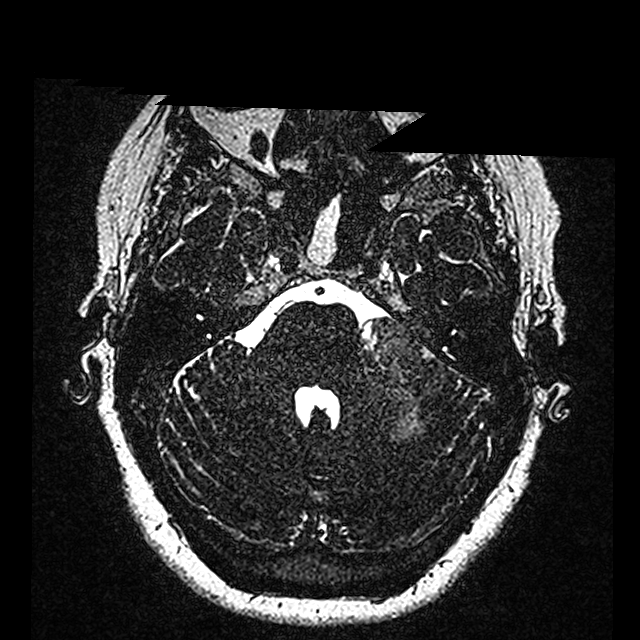
Routine MRI of the internal auditory meatuses and cerebellopontine angles, axial plane, 1.5 T, woman. The patient's left is on the viewer's right.
Heavily T2-weighted image, slice 44/72 from the bottom; slice spacing 0.6 mm.
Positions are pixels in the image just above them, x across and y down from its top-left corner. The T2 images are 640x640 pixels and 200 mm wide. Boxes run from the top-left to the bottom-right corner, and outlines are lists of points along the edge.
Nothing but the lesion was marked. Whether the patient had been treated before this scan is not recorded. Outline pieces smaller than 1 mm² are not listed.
Left vestibular schwannoma: box {"x1": 358, "y1": 317, "x2": 428, "y2": 390}. Longest in-plane diameter 25 mm, perpendicular width 24 mm. Compared with the bright fluid it appears gray.
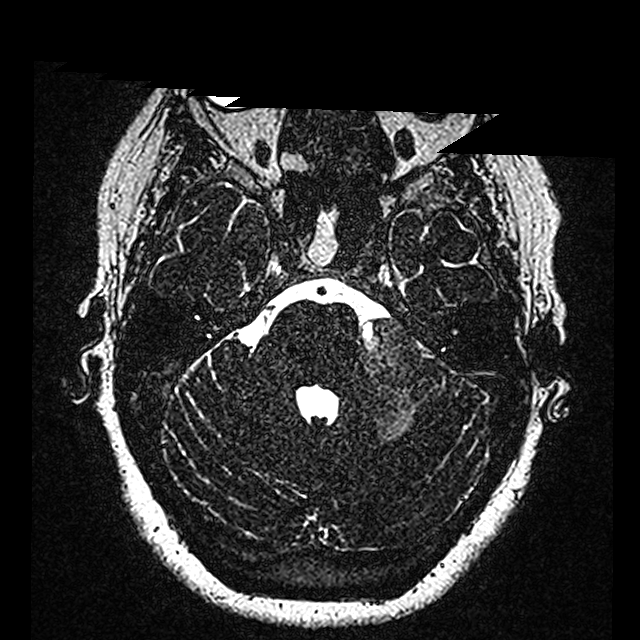
1.2 mm higher: slice 46/72.
Schwannoma, box {"x1": 356, "y1": 317, "x2": 420, "y2": 386}. Longest in-plane diameter 23 mm, perpendicular width 18 mm. It is darker than the cerebrospinal fluid.
These levels pass through the middle part of a left vestibular schwannoma that spans 19 mm from bottom to top.